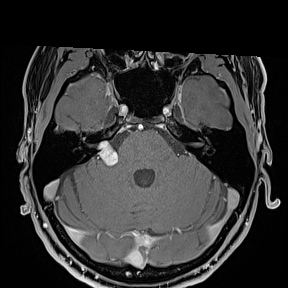
Axial MRI of the internal auditory canals at 3 T in a male patient, from routine clinical care. The patient's right is on the left of the image.
Post-gadolinium T1-weighted image, slice 29/44 from the bottom; slice spacing 1 mm.
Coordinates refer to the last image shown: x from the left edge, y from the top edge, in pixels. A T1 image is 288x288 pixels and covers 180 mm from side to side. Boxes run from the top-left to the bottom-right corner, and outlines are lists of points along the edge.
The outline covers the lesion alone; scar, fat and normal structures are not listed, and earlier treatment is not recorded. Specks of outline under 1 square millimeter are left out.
Vestibular schwannoma (acoustic neuroma) on the right, box left=97, top=141, right=118, bottom=166. It measures 17 x 12 mm on this slice (longest diameter and the width at right angles to it). It is bright after contrast.
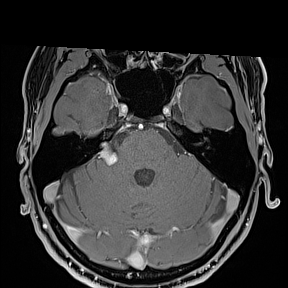
Slice 30 of 44, 1 mm higher.
Tumor: box left=100, top=142, right=118, bottom=166. It measures 16 x 11 mm on this slice (longest diameter and the width at right angles to it). Enhancement is heterogeneous, with some poorly enhancing parts.
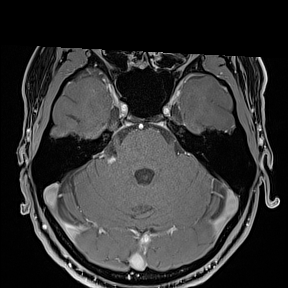
Slice 31 of 44, 1 mm higher.
Tumor: box left=107, top=156, right=116, bottom=164. It measures 6.7 x 4.8 mm on this slice (longest diameter and the width at right angles to it). This slice clips the upper edge of the tumor.
These levels pass through the upper part of the tumor, which is 14 mm tall in all.